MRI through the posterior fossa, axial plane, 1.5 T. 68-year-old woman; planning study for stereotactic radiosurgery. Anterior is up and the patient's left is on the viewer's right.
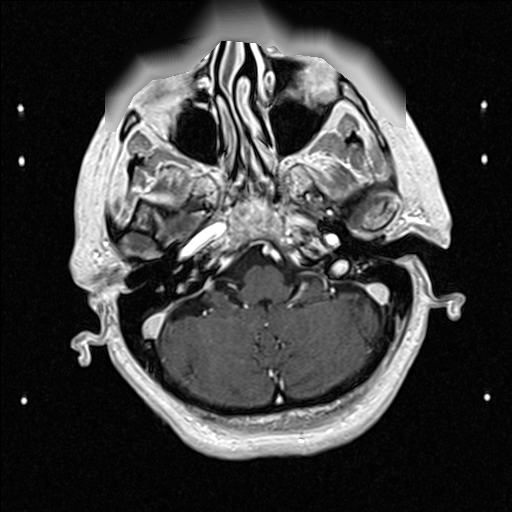
Slice 35 of 120, post-gadolinium T1-weighted (1.5 mm spacing, numbered from below).
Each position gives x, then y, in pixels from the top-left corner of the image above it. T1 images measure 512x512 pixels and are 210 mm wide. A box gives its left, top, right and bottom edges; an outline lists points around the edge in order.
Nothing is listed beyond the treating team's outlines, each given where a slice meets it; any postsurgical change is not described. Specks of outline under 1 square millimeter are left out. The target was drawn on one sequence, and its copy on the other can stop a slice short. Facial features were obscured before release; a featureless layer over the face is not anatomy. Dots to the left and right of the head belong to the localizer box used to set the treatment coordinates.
Vestibular schwannoma on the right, 3 parts, box (x1=202 y1=279 x2=213 y2=290); box (x1=192 y1=271 x2=196 y2=275); box (x1=190 y1=278 x2=194 y2=281). It is bright after contrast. The tumor's outline begins on this slice and continues upward.
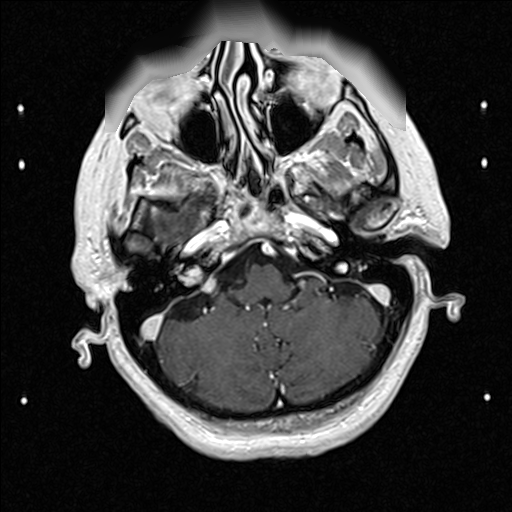
Slice 36 of 120, post-gadolinium T1-weighted.
The tumor on this image: outline (215,286), (211,293), (205,292), (203,290), (198,284), (194,284), (191,285), (185,285), (184,281), (178,278), (179,276), (196,266), (205,273), (207,276), (213,281). It measures 16 x 9.6 mm on this slice (longest diameter and the width at right angles to it). Enhancement is heterogeneous, with some poorly enhancing parts.
These levels pass through the lower part of the tumor, which is 12 mm tall in all.